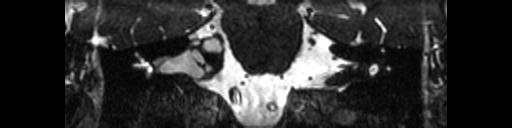
Coronal 1.5 T MRI through the temporal bones and posterior fossa of a male patient; standard radiological display. These are multiplanar reformats.
Slice 28 of 75, CISS (0.4 mm spacing, numbered from anterior to posterior).
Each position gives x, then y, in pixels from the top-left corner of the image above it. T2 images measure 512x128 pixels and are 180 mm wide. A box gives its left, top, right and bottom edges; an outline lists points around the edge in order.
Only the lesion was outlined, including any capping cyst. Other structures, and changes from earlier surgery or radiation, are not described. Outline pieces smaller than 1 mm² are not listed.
Vestibular schwannoma on the right, box {"left": 153, "top": 37, "right": 226, "bottom": 81}. On this slice it is 26 mm along its longest axis and 16 mm across. Compared with the bright fluid it appears gray.
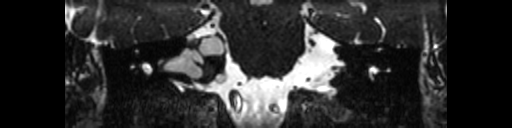
1.2 mm further back: slice 31/75.
Tumor: box {"left": 155, "top": 36, "right": 227, "bottom": 84}. On this slice it is 26 mm along its longest axis and 17 mm across.
These levels pass through the front part of the tumor, which measures 24 mm from front to back in all.